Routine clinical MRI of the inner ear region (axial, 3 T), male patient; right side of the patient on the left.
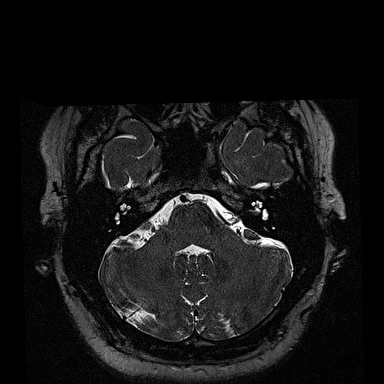
Slice 25 of 56, T2-weighted 3D SPACE (0.5 mm spacing, numbered from below).
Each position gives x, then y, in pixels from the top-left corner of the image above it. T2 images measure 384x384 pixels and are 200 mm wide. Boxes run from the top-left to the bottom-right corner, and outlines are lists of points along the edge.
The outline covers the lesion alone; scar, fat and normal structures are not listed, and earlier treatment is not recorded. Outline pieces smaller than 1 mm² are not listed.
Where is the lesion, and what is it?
On the patient's right side there is a vestibular schwannoma: box left=142, top=222, right=151, bottom=230. On this slice it is 6.2 mm along its longest axis and 4.8 mm across.
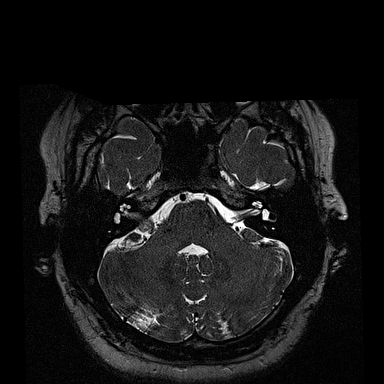
Slice 27 of 56, 1 mm higher.
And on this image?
Schwannoma, box left=129, top=212, right=153, bottom=231. On this slice it is 14 mm along its longest axis and 7.4 mm across. It is darker than the cerebrospinal fluid.
These levels pass through the lower part of the tumor, which is 12 mm tall in all.